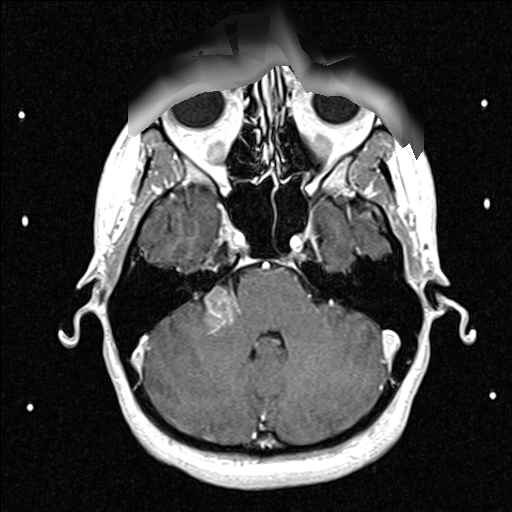
Axial MRI of the head at 1.5 T in a 37-year-old woman, acquired for Gamma Knife radiosurgery planning. The patient's right is on the left of the image.
Slice 43 of 120, contrast-enhanced T1-weighted 3D gradient-echo (1.5 mm spacing, numbered from below).
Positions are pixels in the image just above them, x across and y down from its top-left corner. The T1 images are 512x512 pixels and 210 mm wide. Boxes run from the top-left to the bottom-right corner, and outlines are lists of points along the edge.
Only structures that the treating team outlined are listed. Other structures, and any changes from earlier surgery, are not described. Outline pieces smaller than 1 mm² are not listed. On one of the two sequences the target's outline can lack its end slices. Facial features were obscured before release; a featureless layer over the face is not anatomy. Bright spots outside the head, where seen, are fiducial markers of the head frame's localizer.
Vestibular schwannoma on the right, box left=205, top=286, right=236, bottom=327. On this slice it is 16 mm along its longest axis and 13 mm across. Enhancement is strong and mostly uniform.
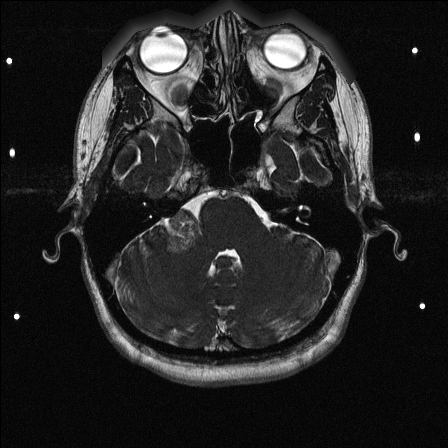
CISS image at about the same level (slice 28 of 80).
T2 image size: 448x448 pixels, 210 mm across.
Schwannoma, box left=169, top=210, right=198, bottom=247. On this slice it is 17 mm along its longest axis and 14 mm across. Compared with the bright fluid it appears gray.
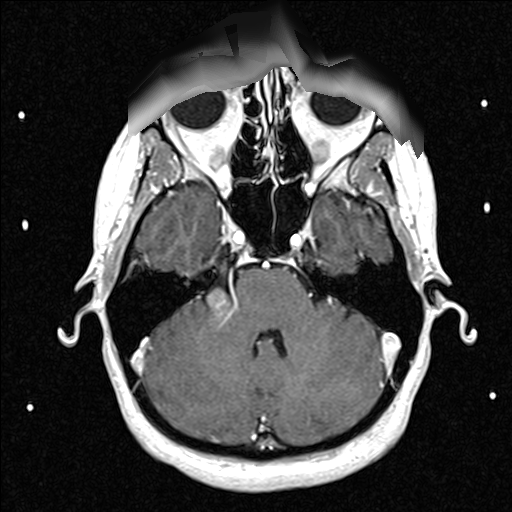
Contrast-enhanced T1-weighted 3D gradient-echo, one slice higher (44/120).
Schwannoma, box left=207, top=288, right=231, bottom=317. On this slice it is 12 mm along its longest axis and 9.4 mm across. The lesion enhances fairly homogeneously.
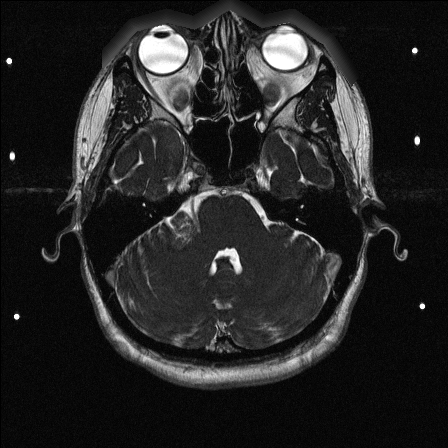
CISS image at about the same level (slice 29 of 80).
Schwannoma, box left=172, top=212, right=193, bottom=239. On this slice it is 13 mm along its longest axis and 10 mm across. Its signal is lower than that of CSF on this sequence.
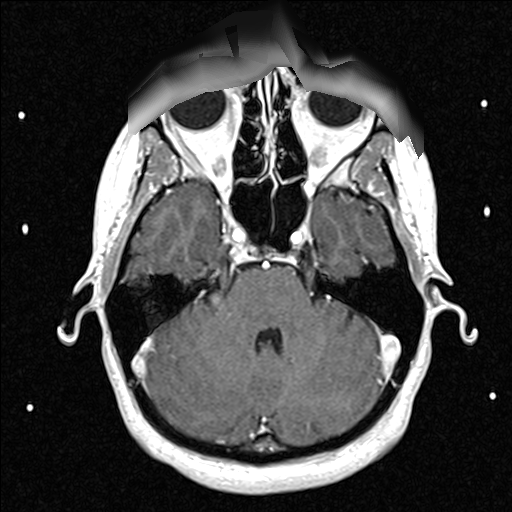
Contrast-enhanced T1-weighted 3D gradient-echo, one slice higher (45/120).
Schwannoma, box left=212, top=292, right=224, bottom=308. On this slice it is 7 mm along its longest axis and 4.7 mm across. This is the highest slice with a tumor outline.
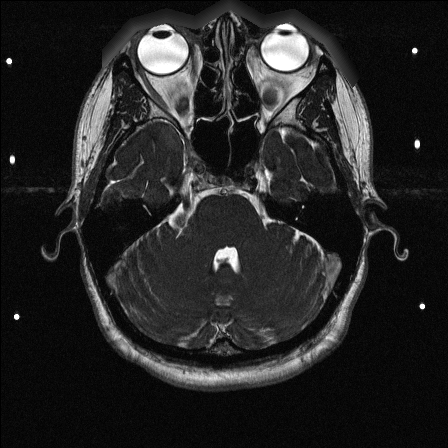
CISS image at about the same level (slice 30 of 80).
Schwannoma, box left=175, top=215, right=188, bottom=232. On this slice it is 8.1 mm along its longest axis and 5.6 mm across. Its signal is lower than that of CSF on this sequence.
These levels pass through the upper part of the tumor, which is 24 mm tall in all.